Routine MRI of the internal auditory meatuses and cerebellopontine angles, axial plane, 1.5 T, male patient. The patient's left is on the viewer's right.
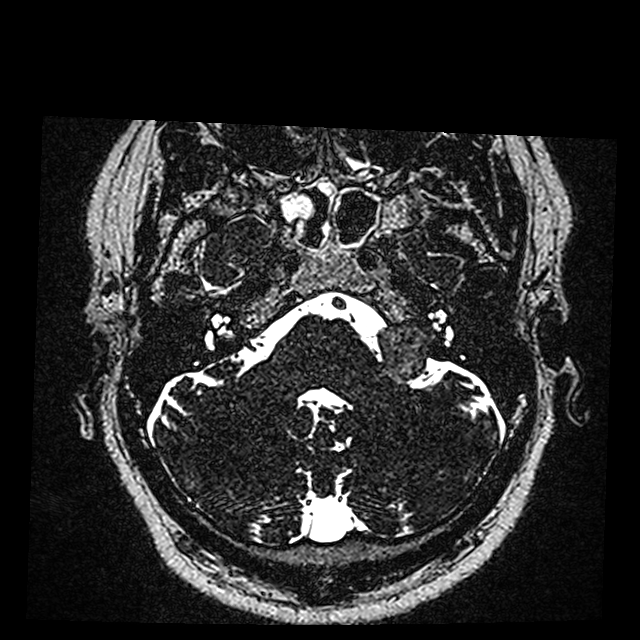
Slice 33 of 72, high-resolution T2-weighted (SPACE) (0.6 mm spacing, numbered from below).
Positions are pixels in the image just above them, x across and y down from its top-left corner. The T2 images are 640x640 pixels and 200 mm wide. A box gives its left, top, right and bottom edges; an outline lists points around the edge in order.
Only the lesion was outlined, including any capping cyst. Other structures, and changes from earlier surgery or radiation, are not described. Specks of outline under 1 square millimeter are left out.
On the patient's left side there is a vestibular schwannoma: box left=377, top=321, right=441, bottom=379. It measures 20 x 19 mm on this slice (longest diameter and the width at right angles to it). Its signal is lower than that of CSF on this sequence.
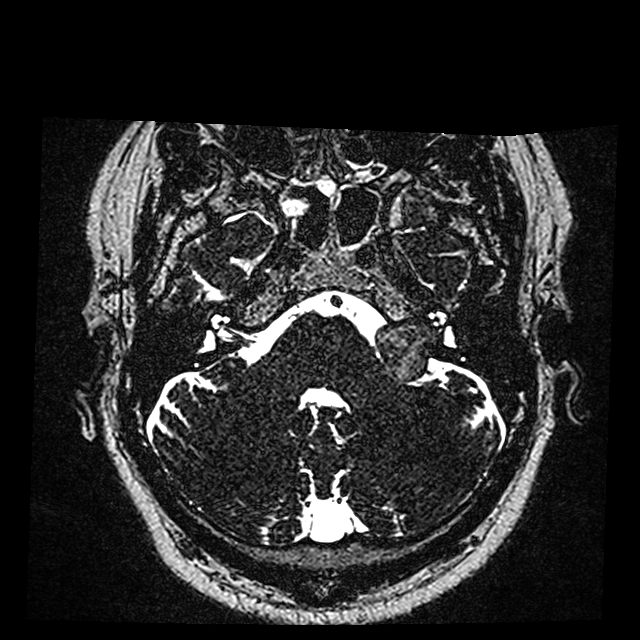
1.2 mm higher: slice 35/72.
The tumor on this image: box left=375, top=322, right=441, bottom=381. It measures 21 x 20 mm on this slice (longest diameter and the width at right angles to it). Its signal is lower than that of CSF on this sequence.
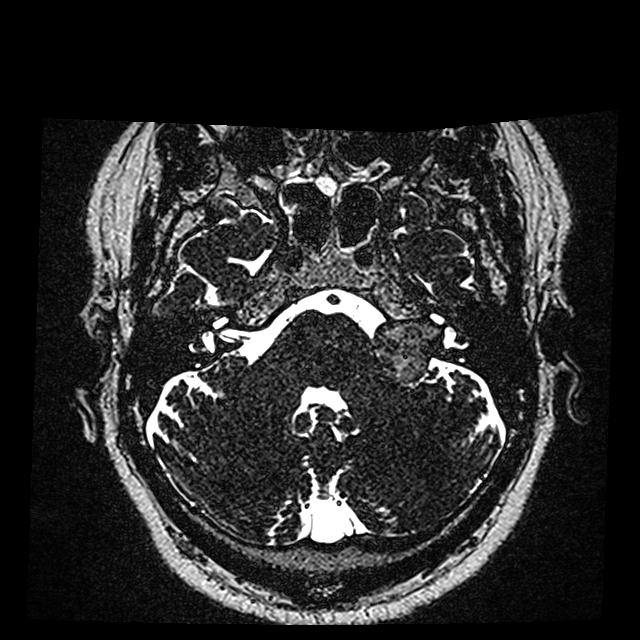
1.2 mm higher: slice 37/72.
The tumor on this image: box left=372, top=318, right=444, bottom=385. It measures 24 x 22 mm on this slice (longest diameter and the width at right angles to it).
These levels pass through the lower part of a left vestibular schwannoma that spans 19 mm from bottom to top.